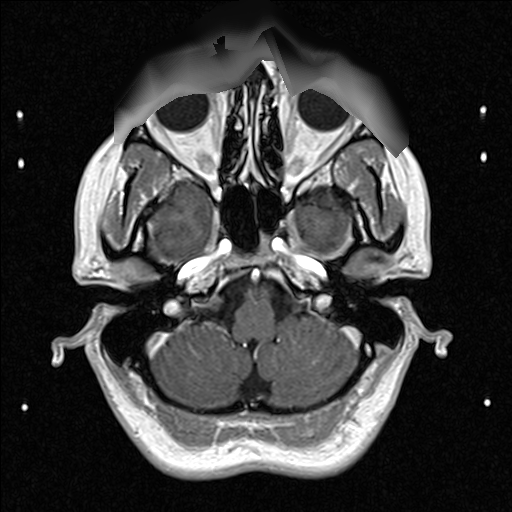
Stereotactic planning MRI (1.5 T), axial, 52-year-old female patient. Standard radiological display.
Post-gadolinium T1-weighted image, slice 36/120 from the bottom; slice spacing 1.5 mm.
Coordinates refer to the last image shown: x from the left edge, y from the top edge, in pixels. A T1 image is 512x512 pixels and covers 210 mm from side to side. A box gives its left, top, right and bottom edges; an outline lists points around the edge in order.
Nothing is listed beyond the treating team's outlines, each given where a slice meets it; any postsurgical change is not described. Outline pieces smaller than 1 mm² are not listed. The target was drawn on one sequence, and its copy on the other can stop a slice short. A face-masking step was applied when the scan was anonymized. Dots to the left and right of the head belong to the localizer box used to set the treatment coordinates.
On the patient's right side there is an acoustic neuroma (vestibular schwannoma): box [212, 298, 219, 308]. On this slice it is 4.6 mm along its longest axis and 2.4 mm across. This is the lowest slice with a tumor outline.
Brainstem: box [233, 299, 276, 344].
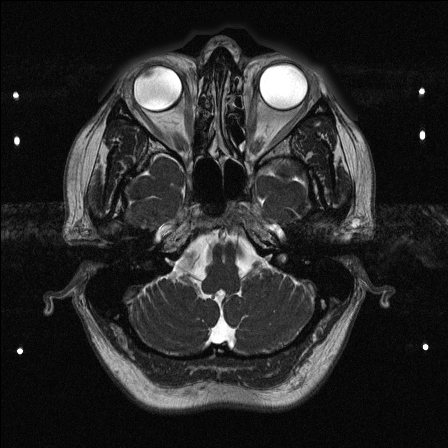
Thin-slice T2-weighted CISS image, slice 18/80 from the bottom; slice spacing 1.5 mm.
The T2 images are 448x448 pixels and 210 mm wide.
Schwannoma, box [182, 251, 195, 269]. On this slice it is 9.3 mm along its longest axis and 6.6 mm across. Its signal is lower than that of CSF on this sequence.
Brainstem: box [202, 246, 241, 295].
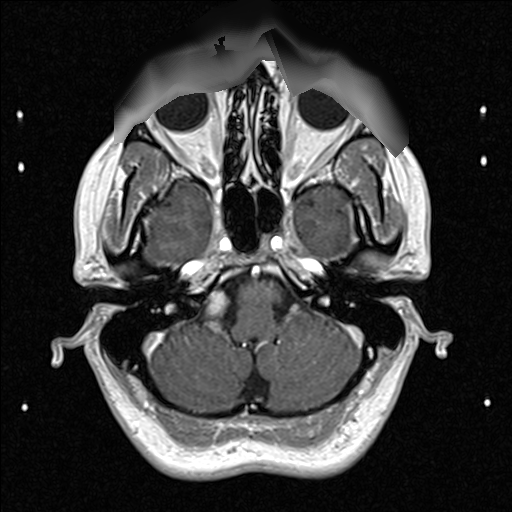
Nearly the same level, post-gadolinium T1-weighted, slice 37/120.
Schwannoma, box [208, 292, 225, 314]. On this slice it is 10 mm along its longest axis and 7.5 mm across. Enhancement is strong and mostly uniform.
Brainstem: box [232, 284, 276, 342].
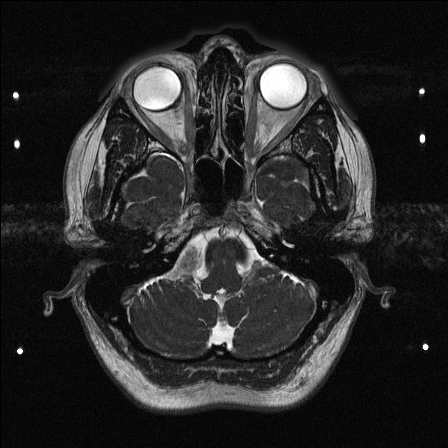
Thin-slice T2-weighted CISS, one slice higher (19/80).
Schwannoma, box [172, 246, 200, 277]. On this slice it is 16 mm along its longest axis and 10 mm across.
The right cochlea: box [147, 242, 152, 246].
Brainstem: box [202, 236, 248, 292].
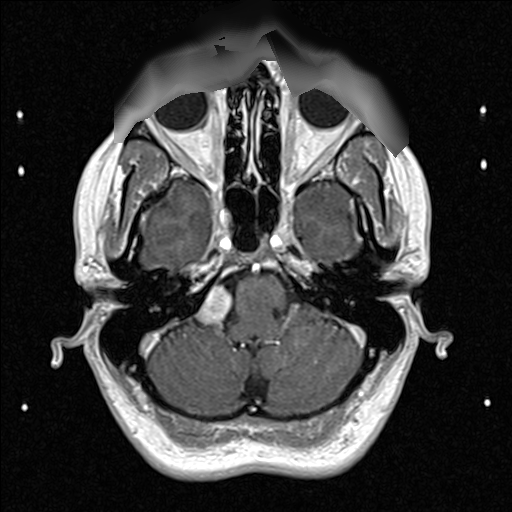
Nearly the same level, post-gadolinium T1-weighted, slice 38/120.
Schwannoma, box [196, 286, 231, 324]. On this slice it is 17 mm along its longest axis and 11 mm across.
The right cochlea: box [169, 282, 175, 287].
Brainstem: box [232, 274, 287, 340].
These levels pass through the lower part of the tumor, which is 20 mm tall in all.
At their closest over all slices, the outlines of the tumor and the cochlea are 6.9 mm apart.